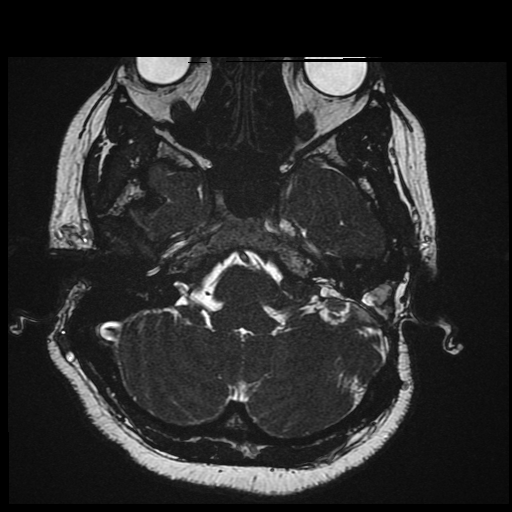
Routine MRI of the internal auditory meatuses and cerebellopontine angles, axial plane, 1.5 T, woman. The patient's left is on the viewer's right.
FIESTA image, slice 29/64 from the bottom; slice spacing 0.5 mm.
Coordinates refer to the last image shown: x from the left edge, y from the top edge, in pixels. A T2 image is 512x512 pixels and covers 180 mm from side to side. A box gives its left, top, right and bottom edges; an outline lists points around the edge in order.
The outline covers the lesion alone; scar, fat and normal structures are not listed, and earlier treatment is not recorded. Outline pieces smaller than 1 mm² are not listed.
Vestibular schwannoma (acoustic neuroma) on the left, box x1=281, y1=279, x2=321, y2=299. On this slice it is 14 mm along its longest axis and 6.5 mm across. It is darker than the cerebrospinal fluid.
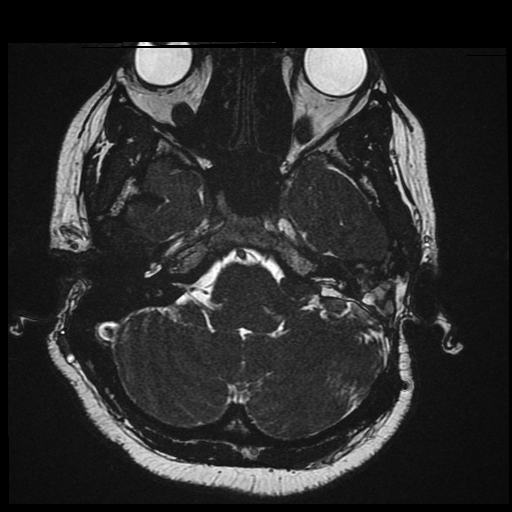
Slice 31 of 64.
Schwannoma, box x1=281, y1=278, x2=320, y2=299. On this slice it is 14 mm along its longest axis and 8.3 mm across.
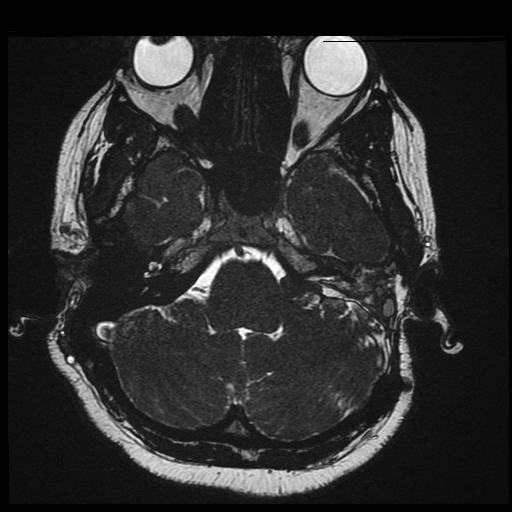
Slice 33 of 64.
Schwannoma, box x1=281, y1=277, x2=323, y2=298. On this slice it is 15 mm along its longest axis and 7.8 mm across.
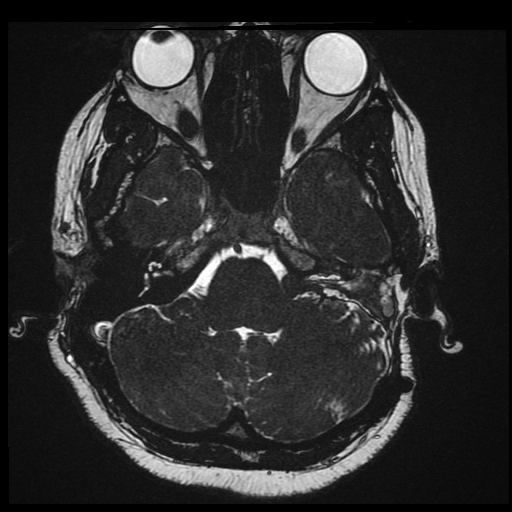
Slice 35 of 64.
Schwannoma, box x1=281, y1=274, x2=323, y2=297. On this slice it is 15 mm along its longest axis and 7.9 mm across.
These levels pass through the middle part of a left vestibular schwannoma (acoustic neuroma) that spans 15 mm from bottom to top.